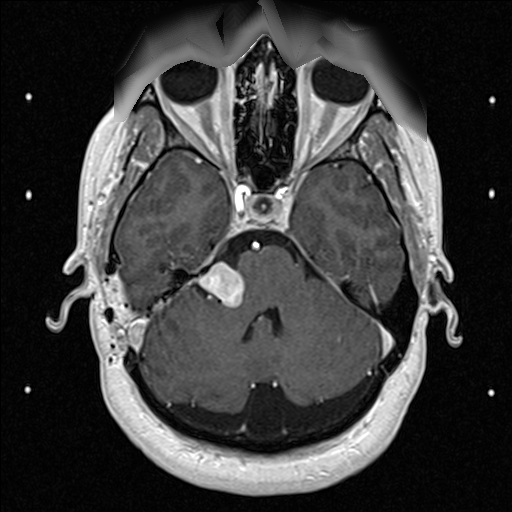
Stereotactic planning MRI (1.5 T), axial, 43-year-old female patient. Standard radiological display.
Contrast-enhanced T1-weighted 3D gradient-echo, slice 43 of 120 (counted upward, 1.5 mm apart).
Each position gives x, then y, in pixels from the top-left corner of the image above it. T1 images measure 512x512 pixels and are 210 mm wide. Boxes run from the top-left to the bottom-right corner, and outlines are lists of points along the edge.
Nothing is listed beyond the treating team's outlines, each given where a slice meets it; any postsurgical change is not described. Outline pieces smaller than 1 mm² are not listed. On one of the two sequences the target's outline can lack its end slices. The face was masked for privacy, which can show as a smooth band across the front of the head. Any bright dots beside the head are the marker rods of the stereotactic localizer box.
On the patient's right side there is a vestibular schwannoma: outline (199,278), (216,263), (225,263), (239,271), (245,281), (242,303), (235,309), (225,306), (221,300), (198,285). It measures 20 x 18 mm on this slice (longest diameter and the width at right angles to it). It enhances strongly and fairly evenly.
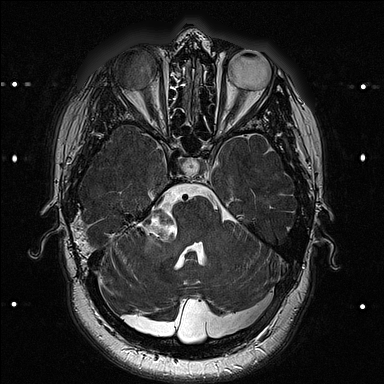
Thin-slice T2-weighted TSE image at about the same level (slice 28 of 40).
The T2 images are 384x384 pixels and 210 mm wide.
Schwannoma, outline (172,241), (169,243), (163,241), (159,237), (143,225), (144,221), (157,208), (162,209), (172,215), (177,224), (175,238). It measures 20 x 18 mm on this slice (longest diameter and the width at right angles to it).
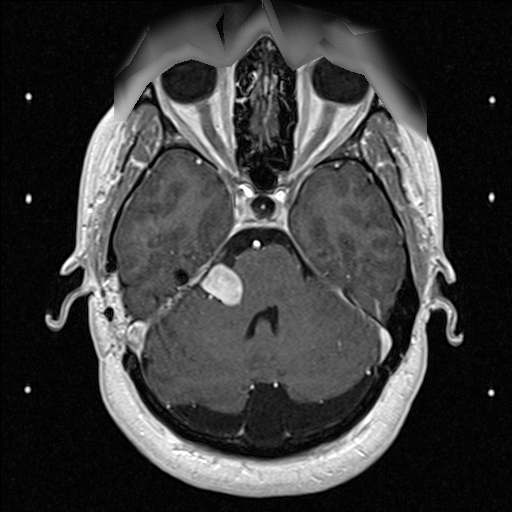
Contrast-enhanced T1-weighted 3D gradient-echo, one slice higher (44/120).
Schwannoma, outline (240,304), (233,307), (226,306), (208,293), (201,286), (202,281), (214,265), (217,264), (225,265), (235,271), (241,279), (244,286). It measures 19 x 16 mm on this slice (longest diameter and the width at right angles to it). Enhancement is strong and mostly uniform.
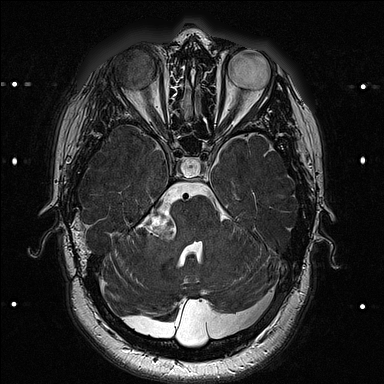
Thin-slice T2-weighted TSE image at about the same level (slice 29 of 40).
Schwannoma, outline (173,239), (169,241), (162,240), (150,233), (145,227), (146,222), (155,211), (162,211), (169,215), (174,221), (176,227). It measures 19 x 15 mm on this slice (longest diameter and the width at right angles to it).
These levels pass through the upper part of the tumor, which is 24 mm tall in all.